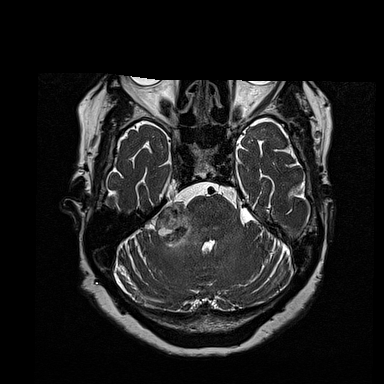
Routine clinical MRI of the inner ear region (axial, 3 T), female patient; right side of the patient on the left.
Slice 39 of 60, high-resolution T2-weighted (SPACE) (0.5 mm spacing, numbered from below).
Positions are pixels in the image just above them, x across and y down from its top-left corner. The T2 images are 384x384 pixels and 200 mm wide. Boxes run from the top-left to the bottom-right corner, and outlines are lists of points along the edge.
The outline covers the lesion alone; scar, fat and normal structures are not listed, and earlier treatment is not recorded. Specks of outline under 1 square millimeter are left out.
On the patient's right side there is a vestibular schwannoma (acoustic neuroma): box {"x1": 156, "y1": 201, "x2": 193, "y2": 247}. It measures 25 x 20 mm on this slice (longest diameter and the width at right angles to it). Compared with the bright fluid it appears gray.
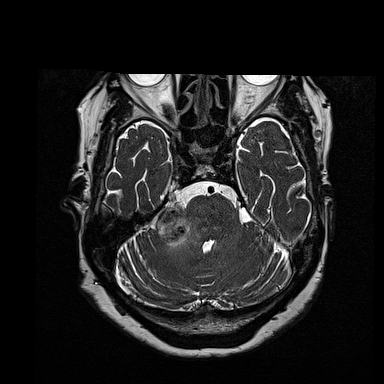
Slice 41 of 60, 1 mm higher.
Tumor: box {"x1": 156, "y1": 203, "x2": 189, "y2": 242}. It measures 22 x 17 mm on this slice (longest diameter and the width at right angles to it).
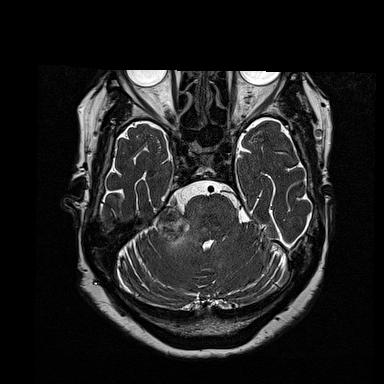
Slice 43 of 60, 1 mm higher.
Tumor: box {"x1": 157, "y1": 206, "x2": 191, "y2": 240}. It measures 18 x 18 mm on this slice (longest diameter and the width at right angles to it).
These levels pass through the upper part of the tumor, which is 22 mm tall in all.